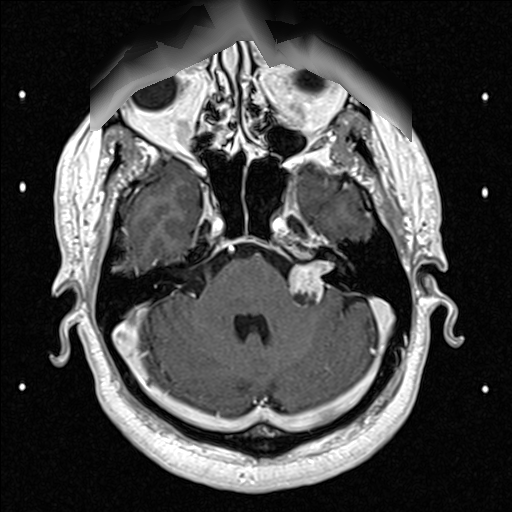
Axial MRI of the head at 1.5 T in a 56-year-old male patient, acquired for Gamma Knife radiosurgery planning. The patient's right is on the left of the image.
Contrast-enhanced T1-weighted image, slice 34/120 from the bottom; slice spacing 1.5 mm.
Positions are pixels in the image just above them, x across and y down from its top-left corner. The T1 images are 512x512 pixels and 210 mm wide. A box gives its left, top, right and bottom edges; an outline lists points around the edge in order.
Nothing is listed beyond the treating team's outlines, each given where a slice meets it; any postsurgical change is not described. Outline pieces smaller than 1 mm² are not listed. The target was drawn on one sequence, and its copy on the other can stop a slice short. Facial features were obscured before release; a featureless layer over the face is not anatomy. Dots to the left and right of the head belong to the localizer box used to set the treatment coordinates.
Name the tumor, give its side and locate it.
There is a left-sided vestibular schwannoma, box [290, 261, 331, 308]. On this slice it is 22 mm along its longest axis and 17 mm across. It enhances unevenly, with darker areas inside.
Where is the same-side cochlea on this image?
Cochlea on the left, 2 parts, box [330, 255, 336, 260]; box [327, 253, 329, 257].
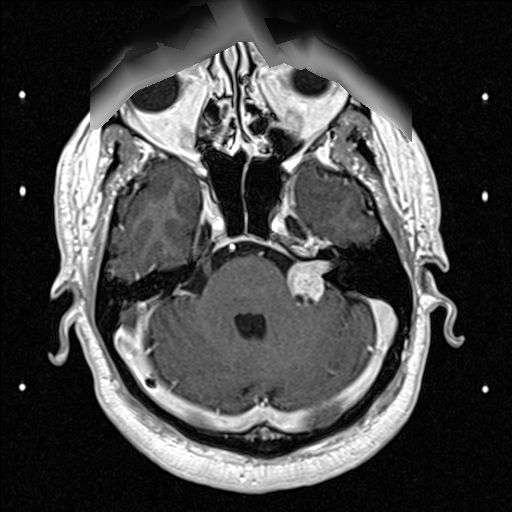
Contrast-enhanced T1-weighted, one slice higher (35/120).
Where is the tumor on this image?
Schwannoma, box [287, 261, 331, 306]. On this slice it is 21 mm along its longest axis and 18 mm across. It is bright after contrast.
Largest axial size 22 x 17 mm, craniocaudal extent 18 mm, volume 2.6 cm³ (from the T1 outlines on all slices).
The shortest distance from the tumor to the cochlea, over all slices, is 1.7 mm.